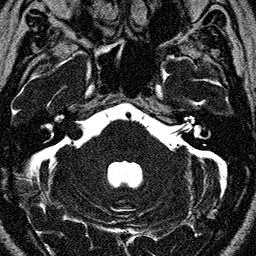
Routine MRI of the internal auditory meatuses and cerebellopontine angles, axial plane, 1 T, man. The patient's left is on the viewer's right.
Slice 17 of 30, thin-slice T2-weighted (0.7 mm spacing, numbered from below).
Findings:
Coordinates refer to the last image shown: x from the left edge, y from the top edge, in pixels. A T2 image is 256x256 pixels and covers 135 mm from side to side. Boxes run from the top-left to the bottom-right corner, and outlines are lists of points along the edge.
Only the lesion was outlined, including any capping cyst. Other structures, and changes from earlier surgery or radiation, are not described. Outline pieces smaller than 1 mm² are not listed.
There is a right-sided vestibular schwannoma, outline (59,122), (59,128), (61,130), (63,130), (70,139), (79,140), (80,138), (82,138), (82,131), (74,122), (69,121), (69,120), (63,120), (63,119). Longest in-plane diameter 15 mm, perpendicular width 8.5 mm. It is darker than the cerebrospinal fluid.
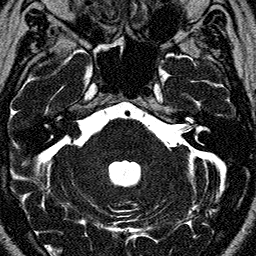
Slice 19 of 30.
Tumor: outline (60,118), (58,120), (60,128), (63,129), (66,132), (66,134), (68,134), (71,138), (78,139), (81,135), (81,130), (77,122), (69,119). Longest in-plane diameter 15 mm, perpendicular width 8.5 mm.
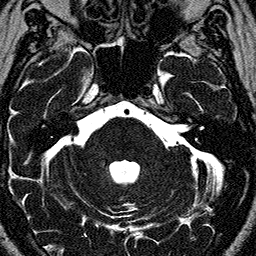
Slice 21 of 30.
Tumor: outline (64,124), (64,126), (63,126), (64,131), (68,131), (68,133), (70,133), (72,135), (78,135), (79,134), (79,129), (78,129), (78,126), (77,126), (76,122), (70,121), (70,122). Longest in-plane diameter 9.4 mm, perpendicular width 7.4 mm.
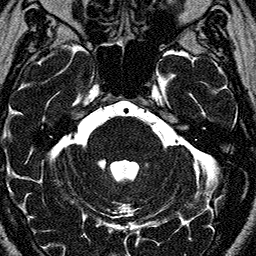
Slice 23 of 30.
Tumor: box (x1=69 y1=124 x2=77 y2=132). Longest in-plane diameter 5.5 mm, perpendicular width 5.2 mm. This slice clips the upper edge of the tumor.
Summary:
These levels pass through the upper part of the tumor, which is 8.4 mm tall in all.